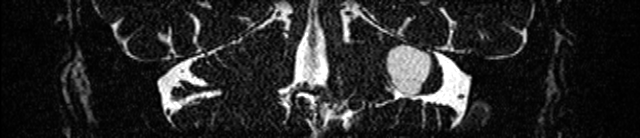
Routine clinical MRI of the inner ear region (coronal, 1.5 T), man; right side of the patient on the left. These are multiplanar reformats.
T2-weighted, slice 78 of 100 (counted from the front, 0.4 mm apart).
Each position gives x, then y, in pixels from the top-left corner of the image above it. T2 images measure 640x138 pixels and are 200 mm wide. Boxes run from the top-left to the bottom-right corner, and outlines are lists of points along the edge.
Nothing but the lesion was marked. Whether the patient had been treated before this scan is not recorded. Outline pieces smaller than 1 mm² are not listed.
There is a left-sided acoustic neuroma (vestibular schwannoma), box x1=382, y1=45, x2=434, y2=96. Longest in-plane diameter 18 mm, perpendicular width 16 mm.
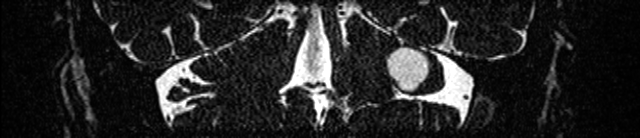
1.2 mm further back: slice 81/100.
The tumor on this image: box x1=384, y1=46, x2=433, y2=92. Longest in-plane diameter 16 mm, perpendicular width 14 mm.
These levels pass through the back part of the tumor, which measures 29 mm from front to back in all.